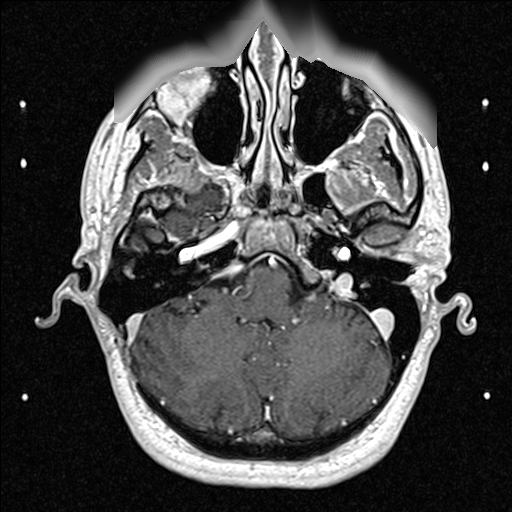
Stereotactic planning MRI (1.5 T), axial, 47-year-old male patient. Standard radiological display.
Slice 40 of 160, contrast-enhanced T1-weighted 3D gradient-echo (1 mm spacing, numbered from below).
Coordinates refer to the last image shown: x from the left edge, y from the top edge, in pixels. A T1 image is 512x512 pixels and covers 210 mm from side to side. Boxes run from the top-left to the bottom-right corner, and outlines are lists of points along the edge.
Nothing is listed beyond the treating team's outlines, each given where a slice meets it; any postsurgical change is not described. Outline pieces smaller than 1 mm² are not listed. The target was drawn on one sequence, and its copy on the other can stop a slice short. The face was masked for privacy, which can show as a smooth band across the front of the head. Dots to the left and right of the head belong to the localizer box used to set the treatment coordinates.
The tumor's outline lies higher up; there is none on this slice.
Right cochlea: box x1=172, y1=267, x2=186, y2=277.
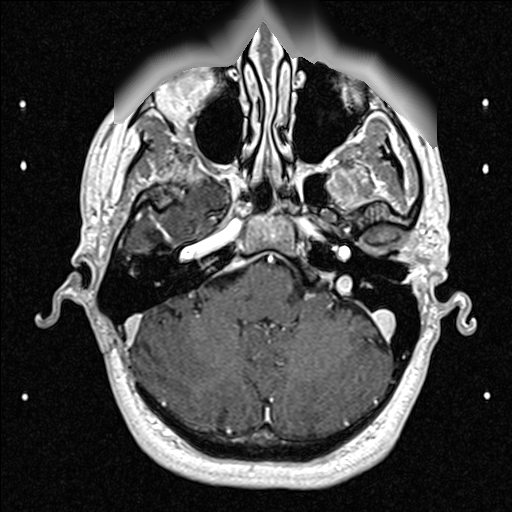
Next slice up, contrast-enhanced T1-weighted 3D gradient-echo (41 of 160).
Right cochlea: box x1=176, y1=266, x2=188, y2=275.
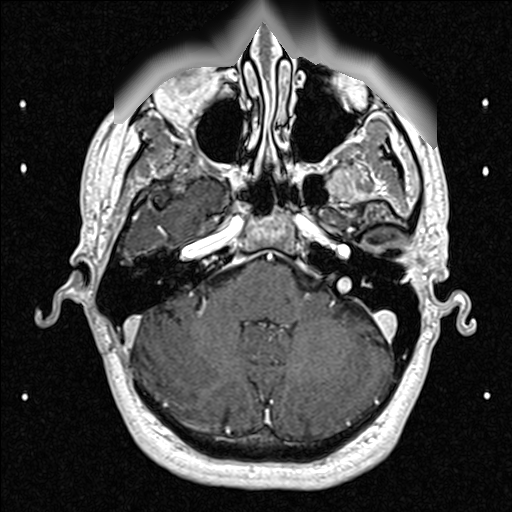
Next slice up, contrast-enhanced T1-weighted 3D gradient-echo (42 of 160).
Right cochlea: box x1=182, y1=265, x2=189, y2=272.
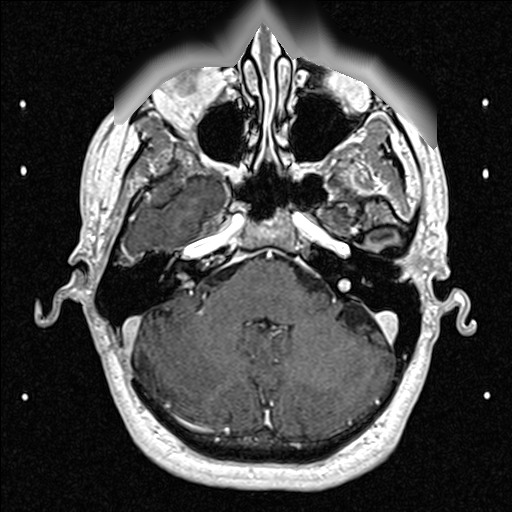
Next slice up, contrast-enhanced T1-weighted 3D gradient-echo (43 of 160).
Vestibular schwannoma on the right, box x1=177, y1=274, x2=194, y2=288. Longest in-plane diameter 7.9 mm, perpendicular width 4.8 mm. It enhances and is brighter than brain. This is the lowest slice with a tumor outline.
Right cochlea: 2 parts, box x1=174, y1=262, x2=183, y2=271; box x1=184, y1=264, x2=189, y2=270.
These levels pass through the lower part of a right vestibular schwannoma that spans 6 mm from bottom to top.
Over all slices, the tumor's outline comes within 1 mm of the cochlea's.